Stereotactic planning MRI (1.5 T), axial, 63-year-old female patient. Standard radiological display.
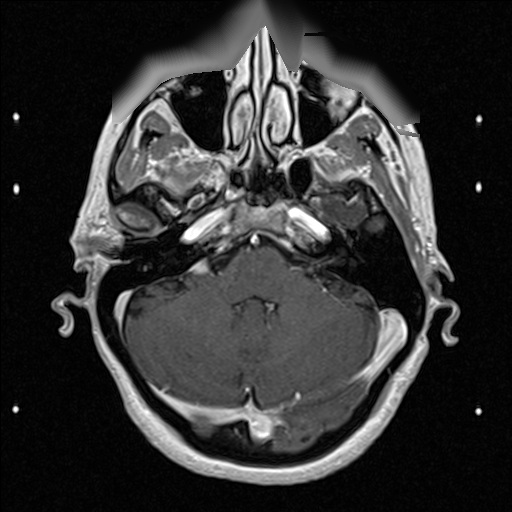
Slice 54 of 120, post-gadolinium T1-weighted (1.5 mm spacing, numbered from below).
Findings:
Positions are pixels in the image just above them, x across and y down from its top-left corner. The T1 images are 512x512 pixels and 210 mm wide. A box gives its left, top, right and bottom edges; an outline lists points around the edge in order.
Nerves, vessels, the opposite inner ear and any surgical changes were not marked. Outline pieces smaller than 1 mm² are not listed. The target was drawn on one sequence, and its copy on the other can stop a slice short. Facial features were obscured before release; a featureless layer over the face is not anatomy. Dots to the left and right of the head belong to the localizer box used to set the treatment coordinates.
On the patient's right side there is a vestibular schwannoma: box {"left": 193, "top": 261, "right": 208, "bottom": 274}. On this slice it is 6.6 mm along its longest axis and 6.1 mm across. It enhances and is brighter than brain. This is the lowest slice with a tumor outline.
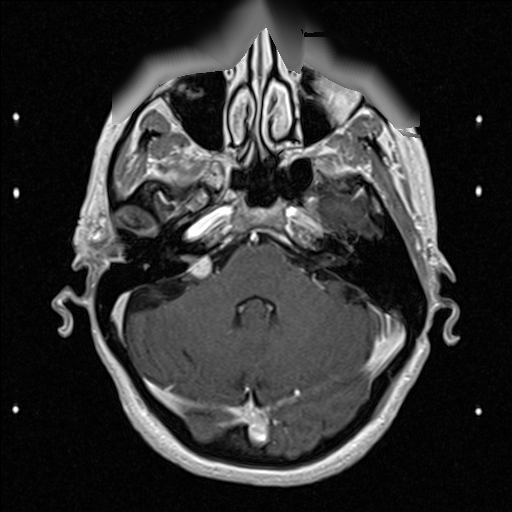
Slice 55 of 120, post-gadolinium T1-weighted.
The tumor on this image: box {"left": 182, "top": 255, "right": 211, "bottom": 279}. On this slice it is 13 mm along its longest axis and 10 mm across. It is bright after contrast.
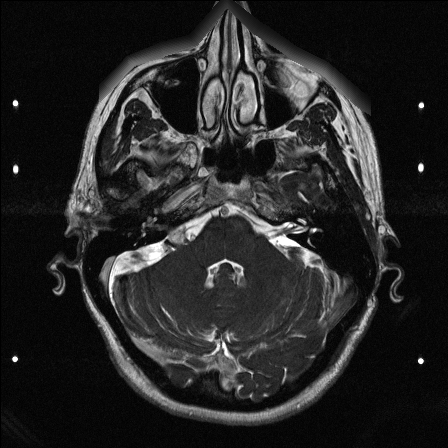
Nearly the same level, high-resolution T2-weighted (CISS), slice 31/80.
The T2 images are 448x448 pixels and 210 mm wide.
The tumor on this image: box {"left": 163, "top": 226, "right": 186, "bottom": 244}. On this slice it is 12 mm along its longest axis and 8.8 mm across. Compared with the bright fluid it appears gray.
Impression:
These levels pass through the lower part of a right vestibular schwannoma that spans 9 mm from bottom to top.